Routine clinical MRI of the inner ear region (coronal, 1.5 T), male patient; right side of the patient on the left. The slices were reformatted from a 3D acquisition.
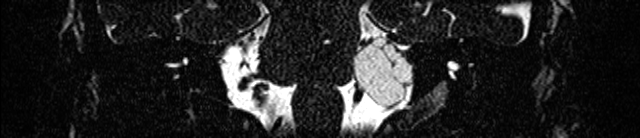
Slice 49 of 100, thin-slice T2-weighted (0.4 mm spacing, numbered from anterior to posterior).
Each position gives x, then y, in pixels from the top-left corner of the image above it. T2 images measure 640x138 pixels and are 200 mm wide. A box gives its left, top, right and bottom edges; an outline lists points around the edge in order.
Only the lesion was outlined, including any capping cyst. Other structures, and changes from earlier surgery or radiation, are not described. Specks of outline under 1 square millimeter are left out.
Vestibular schwannoma (acoustic neuroma) on the left, box {"left": 353, "top": 39, "right": 421, "bottom": 106}. On this slice it is 22 mm along its longest axis and 22 mm across.
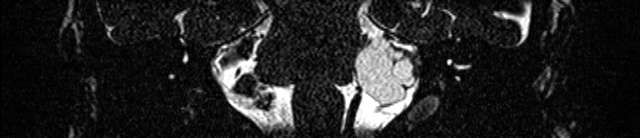
Slice 52 of 100, 1.2 mm further back.
The tumor on this image: box {"left": 354, "top": 39, "right": 420, "bottom": 103}. On this slice it is 22 mm along its longest axis and 21 mm across.
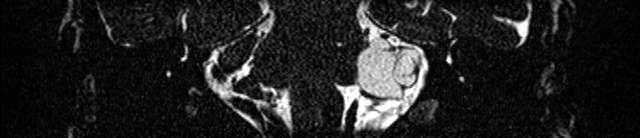
Slice 55 of 100, 1.2 mm further back.
The tumor on this image: box {"left": 356, "top": 39, "right": 424, "bottom": 102}. On this slice it is 23 mm along its longest axis and 21 mm across.
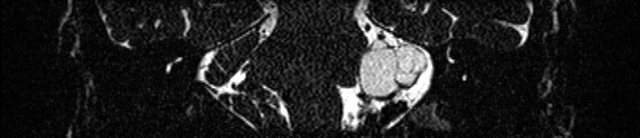
Slice 58 of 100, 1.2 mm further back.
The tumor on this image: box {"left": 358, "top": 39, "right": 426, "bottom": 96}. On this slice it is 23 mm along its longest axis and 21 mm across.
These levels pass through the middle part of a left vestibular schwannoma (acoustic neuroma) that spans 29 mm from front to back.